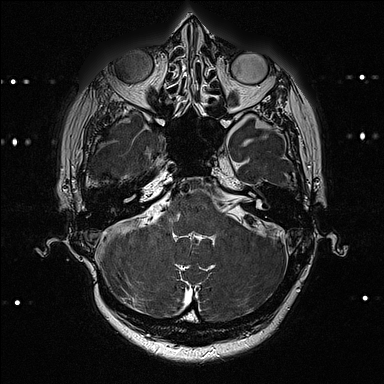
MRI through the posterior fossa, axial plane, 1.5 T. 63-year-old woman; planning study for stereotactic radiosurgery. Anterior is up and the patient's left is on the viewer's right.
High-resolution T2-weighted, slice 23 of 40 (counted upward, 1.5 mm apart).
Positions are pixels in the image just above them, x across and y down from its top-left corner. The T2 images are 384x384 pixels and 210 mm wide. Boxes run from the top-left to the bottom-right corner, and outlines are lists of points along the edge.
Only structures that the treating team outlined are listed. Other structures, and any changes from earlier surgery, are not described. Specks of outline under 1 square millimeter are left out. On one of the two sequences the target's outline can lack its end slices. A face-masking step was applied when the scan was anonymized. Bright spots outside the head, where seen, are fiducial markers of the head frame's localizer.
Right cochlea: box {"x1": 124, "y1": 194, "x2": 136, "y2": 203}.
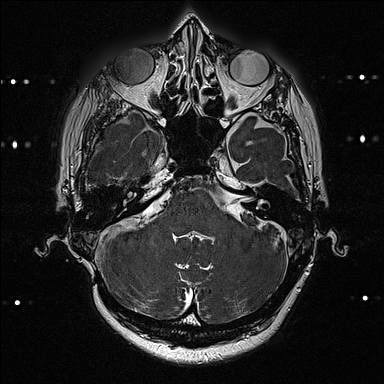
Next slice up, high-resolution T2-weighted (24 of 40).
Right cochlea: 2 parts, box {"x1": 127, "y1": 192, "x2": 132, "y2": 198}; box {"x1": 134, "y1": 193, "x2": 137, "y2": 198}.
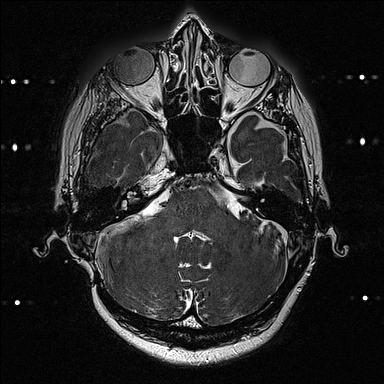
Next slice up, high-resolution T2-weighted (25 of 40).
On the patient's right side there is a vestibular schwannoma: box {"x1": 130, "y1": 196, "x2": 140, "y2": 204}. It measures 5.3 x 5 mm on this slice (longest diameter and the width at right angles to it).
Right cochlea: box {"x1": 127, "y1": 191, "x2": 137, "y2": 198}.
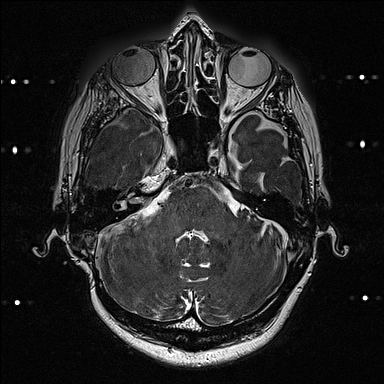
Next slice up, high-resolution T2-weighted (26 of 40).
Tumor: outline (152 198), (152 201), (144 209), (140 208), (138 204), (134 204), (130 202), (130 200), (131 198), (137 196). It measures 12 x 7.4 mm on this slice (longest diameter and the width at right angles to it). Compared with the bright fluid it appears gray.
Right cochlea: box {"x1": 127, "y1": 193, "x2": 135, "y2": 198}.
These levels pass through the lower part of a right vestibular schwannoma that spans 10 mm from bottom to top.
At its closest, the tumor reaches to within a millimeter of the cochlea.